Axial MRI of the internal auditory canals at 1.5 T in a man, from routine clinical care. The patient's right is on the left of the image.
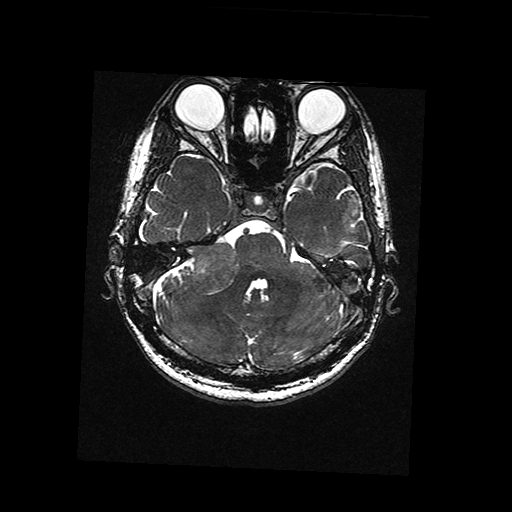
Heavily T2-weighted 3D FIESTA image, slice 103/144 from the bottom; slice spacing 0.4 mm.
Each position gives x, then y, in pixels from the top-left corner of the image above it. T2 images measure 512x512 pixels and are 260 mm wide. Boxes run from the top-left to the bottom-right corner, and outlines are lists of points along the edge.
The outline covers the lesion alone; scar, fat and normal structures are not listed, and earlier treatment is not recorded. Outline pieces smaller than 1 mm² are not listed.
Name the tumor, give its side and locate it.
Vestibular schwannoma (acoustic neuroma) on the right, box [191, 242, 239, 295]. It measures 30 x 27 mm on this slice (longest diameter and the width at right angles to it). It is darker than the cerebrospinal fluid.
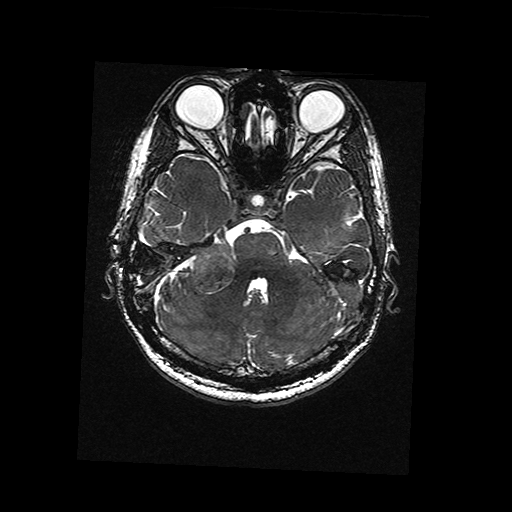
Slice 106 of 144, 1.2 mm higher.
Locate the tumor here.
The tumor on this image: box [192, 244, 236, 294]. It measures 27 x 25 mm on this slice (longest diameter and the width at right angles to it). Compared with the bright fluid it appears gray.
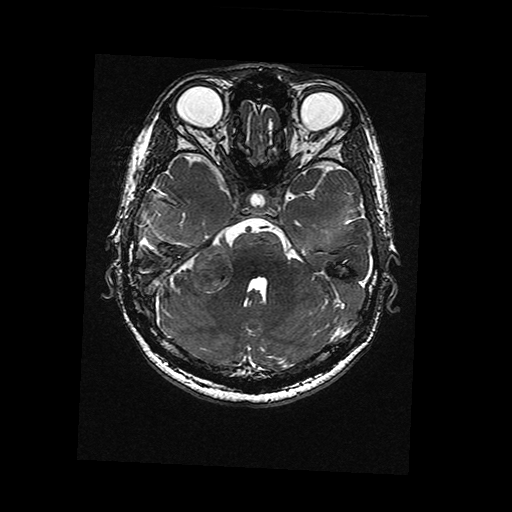
Slice 109 of 144, 1.2 mm higher.
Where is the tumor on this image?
The tumor on this image: box [190, 246, 234, 294]. It measures 26 x 21 mm on this slice (longest diameter and the width at right angles to it). Compared with the bright fluid it appears gray.
These levels pass through the middle part of the tumor, which is 24 mm tall in all.